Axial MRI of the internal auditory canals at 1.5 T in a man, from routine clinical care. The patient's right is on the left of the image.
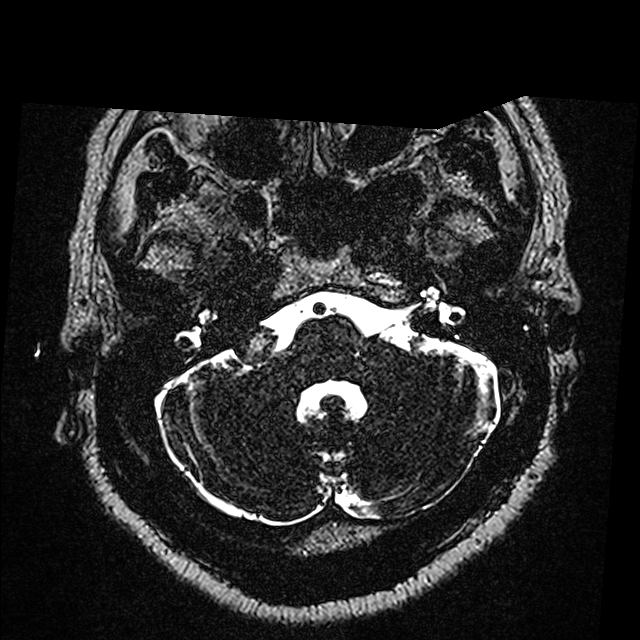
Heavily T2-weighted, slice 35 of 72 (counted upward, 0.6 mm apart).
FINDINGS:
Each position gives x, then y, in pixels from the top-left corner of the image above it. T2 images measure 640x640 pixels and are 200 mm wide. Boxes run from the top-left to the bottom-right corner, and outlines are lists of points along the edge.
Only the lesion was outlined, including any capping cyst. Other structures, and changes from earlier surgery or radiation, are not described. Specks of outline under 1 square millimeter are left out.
There is a right-sided acoustic neuroma (vestibular schwannoma), outline (269, 327), (254, 324), (239, 328), (235, 331), (232, 344), (241, 362), (249, 365), (257, 365), (265, 362), (268, 356), (273, 353), (278, 344), (278, 338). Longest in-plane diameter 14 mm, perpendicular width 13 mm. Compared with the bright fluid it appears gray.
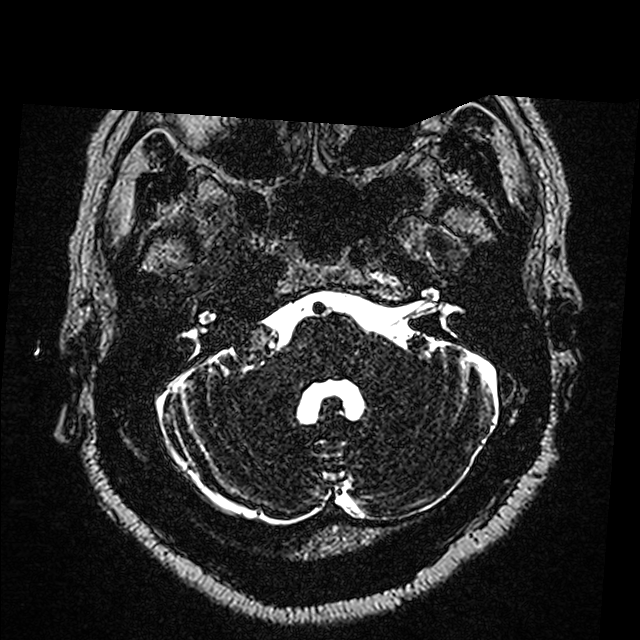
Slice 37 of 72.
Schwannoma, outline (214, 328), (215, 335), (231, 345), (237, 357), (250, 366), (257, 366), (265, 362), (274, 351), (278, 341), (277, 331), (264, 323), (245, 324), (237, 320), (219, 320). Longest in-plane diameter 20 mm, perpendicular width 14 mm.
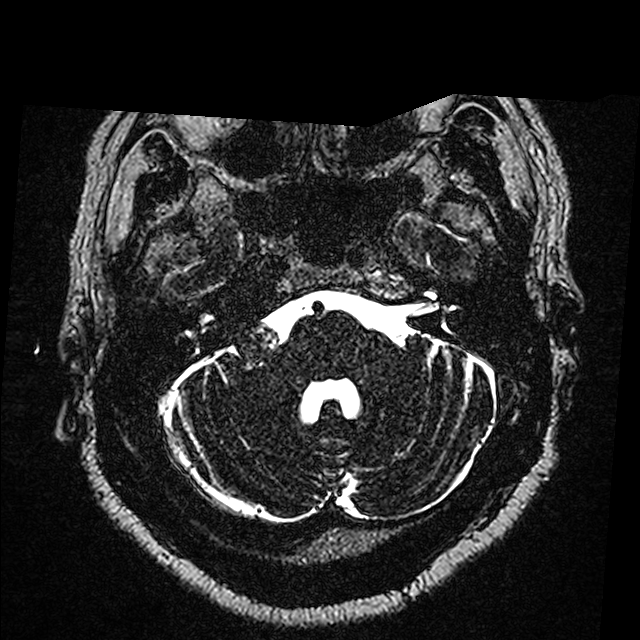
Slice 39 of 72.
Schwannoma, outline (214, 323), (217, 339), (235, 345), (243, 361), (247, 364), (258, 365), (264, 362), (277, 347), (278, 332), (265, 325), (250, 322). Longest in-plane diameter 21 mm, perpendicular width 13 mm.
Impression:
These levels pass through the middle part of the tumor, which is 11 mm tall in all.